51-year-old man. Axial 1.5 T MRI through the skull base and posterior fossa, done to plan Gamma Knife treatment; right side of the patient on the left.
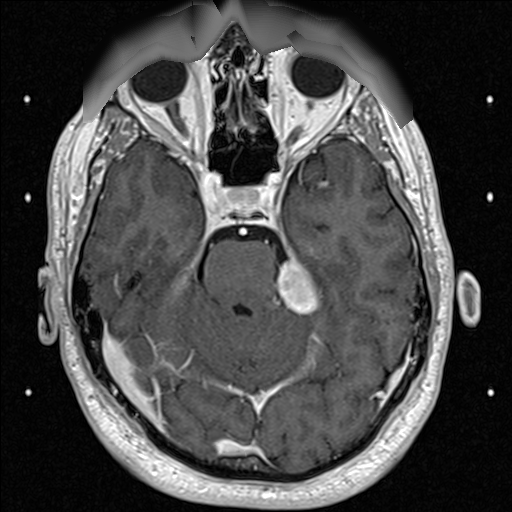
Slice 45 of 120, contrast-enhanced T1-weighted (1.5 mm spacing, numbered from below).
FINDINGS:
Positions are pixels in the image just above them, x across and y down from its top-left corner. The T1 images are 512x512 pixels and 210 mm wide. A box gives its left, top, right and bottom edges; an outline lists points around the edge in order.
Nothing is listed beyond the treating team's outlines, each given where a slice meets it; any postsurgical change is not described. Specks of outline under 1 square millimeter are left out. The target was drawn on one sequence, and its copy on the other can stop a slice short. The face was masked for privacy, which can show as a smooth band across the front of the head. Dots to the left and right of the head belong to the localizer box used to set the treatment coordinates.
Vestibular schwannoma on the left, box (x1=277 y1=262 x2=319 y2=315). Longest in-plane diameter 23 mm, perpendicular width 15 mm. Enhancement is strong and mostly uniform.
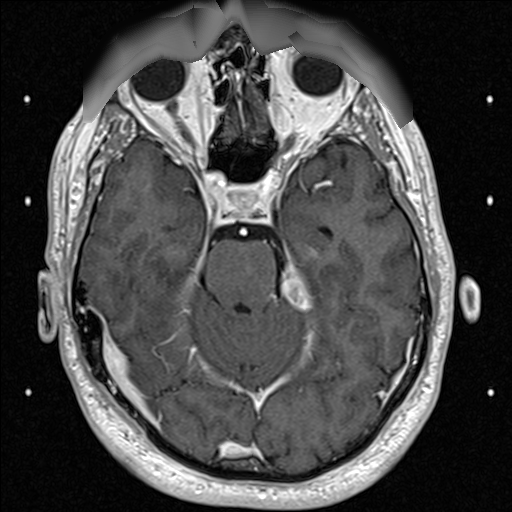
Slice 46 of 120, contrast-enhanced T1-weighted.
Schwannoma, box (x1=281 y1=269 x2=310 y2=311). Longest in-plane diameter 19 mm, perpendicular width 10 mm. It enhances and is brighter than brain.
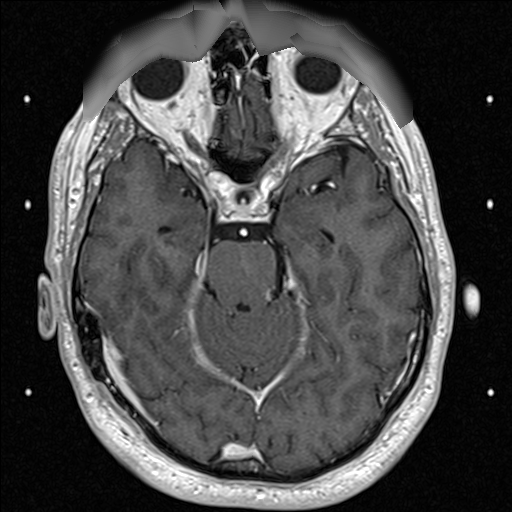
Slice 47 of 120, contrast-enhanced T1-weighted.
Schwannoma, box (x1=287 y1=279 x2=297 y2=289). Longest in-plane diameter 4.6 mm, perpendicular width 4.1 mm. The lesion enhances. The tumor's outline ends on this slice.
Summary:
These levels pass through the upper part of a left vestibular schwannoma that spans 26 mm from bottom to top.